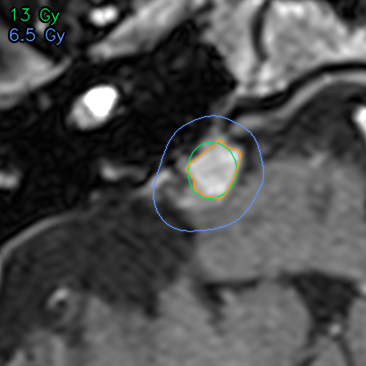
Gamma Knife treatment plan for a 37-year-old man, shown on enlarged axial MRI (50 mm across). The patient's right is on the left of the image.
Lower level, post-gadolinium T1-weighted.
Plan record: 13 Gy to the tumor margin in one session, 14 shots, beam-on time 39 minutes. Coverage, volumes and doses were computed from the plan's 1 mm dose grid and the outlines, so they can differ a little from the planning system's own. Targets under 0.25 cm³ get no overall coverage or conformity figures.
A right acoustic neuroma (vestibular schwannoma) is outlined in orange. The prescription dose of 13 Gy is drawn in green and the 6.5 Gy isodose in blue. The prescription line covers about 92% of the target on this slice.
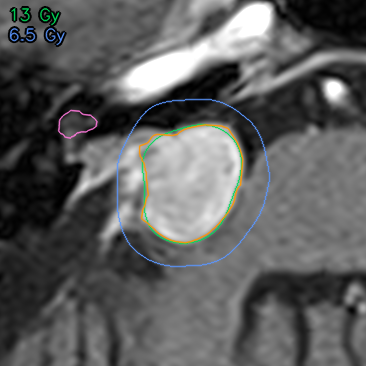
Level of the largest cross-section, post-gadolinium T1-weighted.
The pink line outlines the right cochlea. The prescription line covers about 96% of the target on this slice. The cochlea lies outside the 6.5 Gy line on this slice.
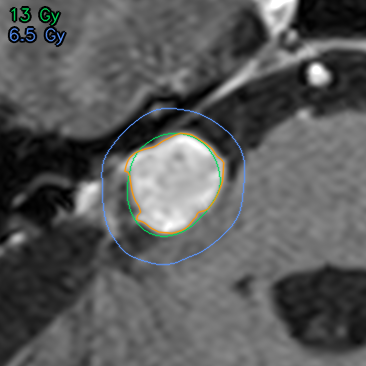
Post-gadolinium T1-weighted, upper part of the target.
The prescription line covers about 97% of the target on this slice.
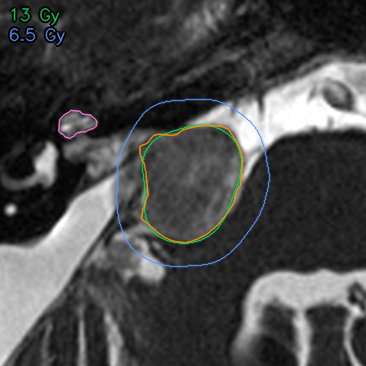
Cochlear level, thin-slice T2-weighted CISS.
The prescription line covers about 97% of the target on this slice. The cochlea lies outside the 6.5 Gy line on this slice.
The 13 Gy line is the 44% isodose (maximum about 29 Gy). It encloses 2.3 cm³ and covers about 97% of the 2.2 cm³ target, with selectivity near 0.92, a Paddick index near 0.89 and a gradient index near 2.6.
Over all its slices, the cochlea receives a mean dose of about 2.2 Gy and a maximum of about 3.1 Gy.